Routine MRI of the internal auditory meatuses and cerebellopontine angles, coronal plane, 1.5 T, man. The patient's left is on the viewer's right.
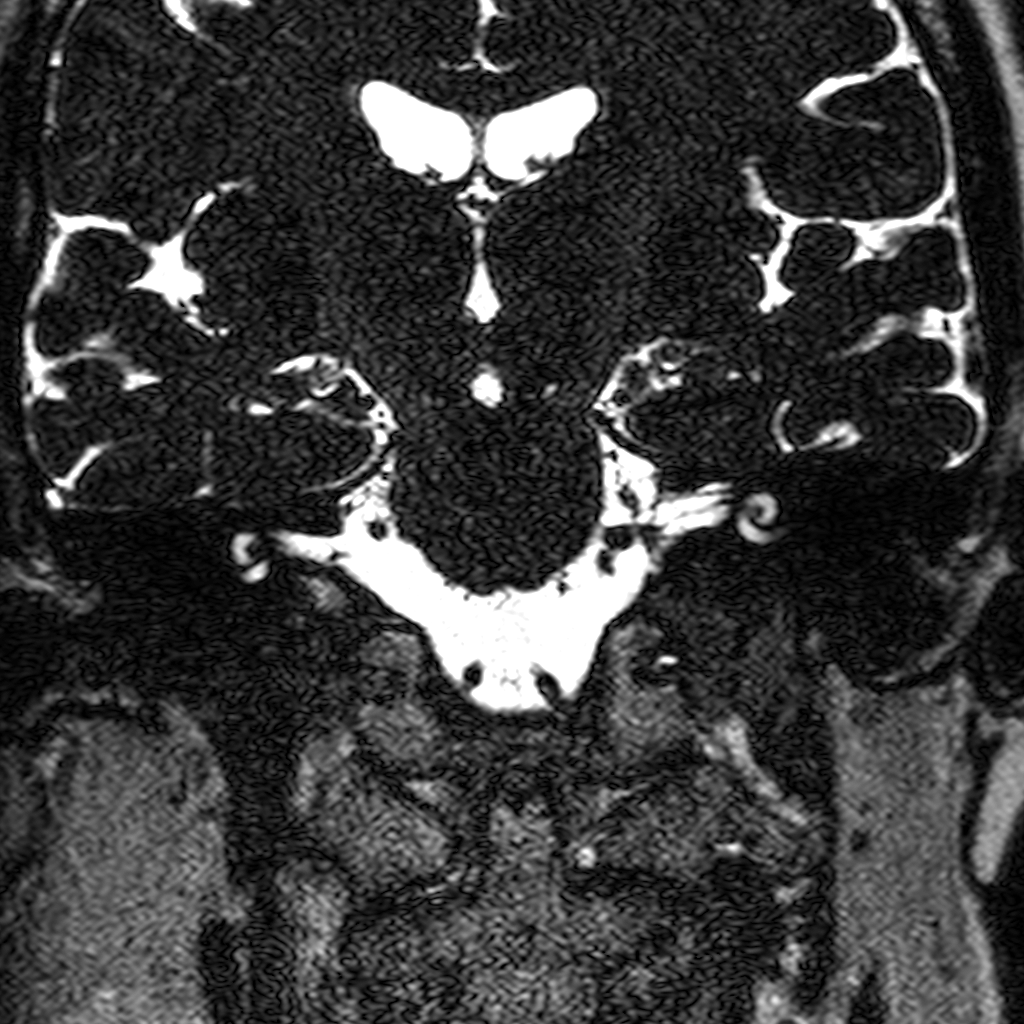
T2-weighted 3D DRIVE, slice 32 of 70 (counted from the front, 0.6 mm apart).
FINDINGS:
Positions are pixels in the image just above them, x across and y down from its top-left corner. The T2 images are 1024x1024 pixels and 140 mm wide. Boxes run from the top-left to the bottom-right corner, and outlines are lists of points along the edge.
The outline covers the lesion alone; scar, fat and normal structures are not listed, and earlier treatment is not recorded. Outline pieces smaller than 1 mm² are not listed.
Left vestibular schwannoma (acoustic neuroma): 2 parts, box left=599, top=526, right=672, bottom=572; box left=660, top=490, right=691, bottom=502.
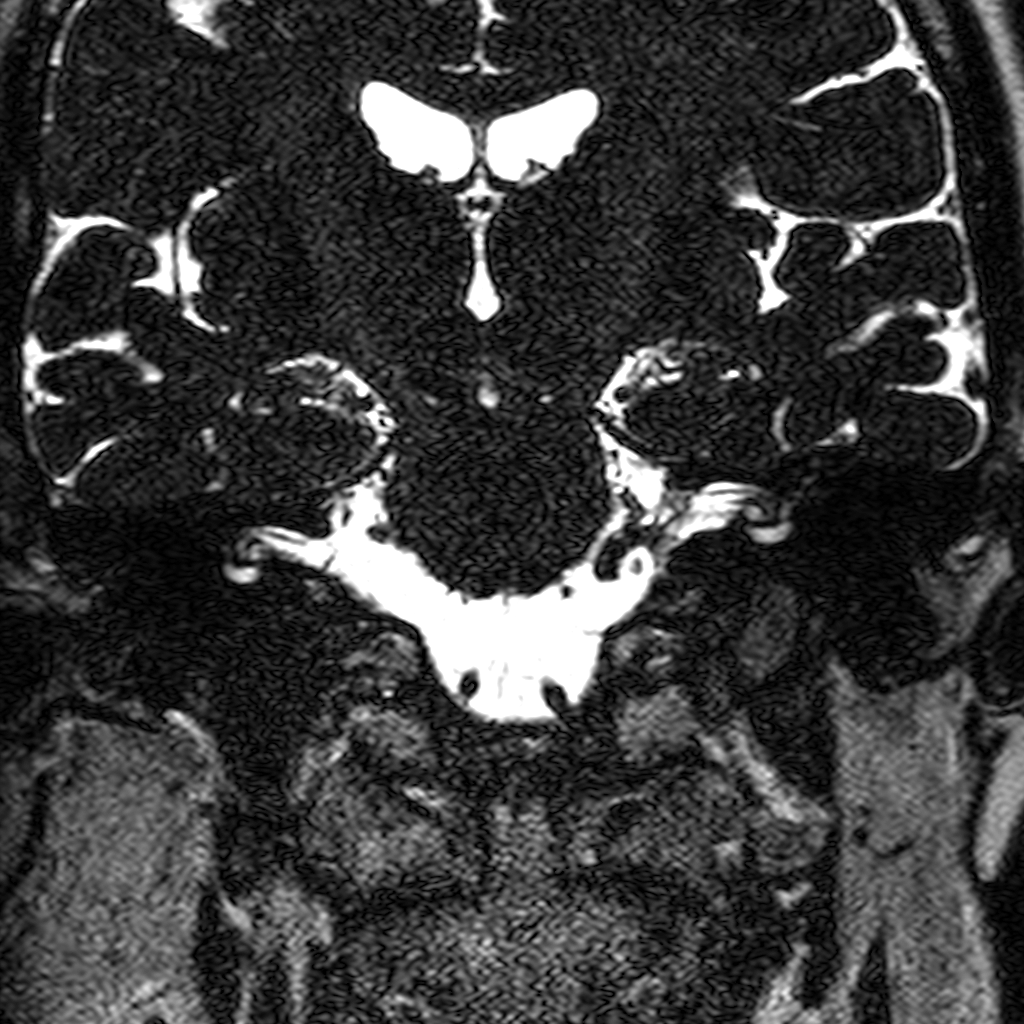
Slice 34 of 70, 1.2 mm further back.
The tumor on this image: 2 parts, outline [667, 526], [644, 525], [636, 518], [628, 518], [621, 535], [607, 541], [601, 555], [596, 560], [595, 577], [598, 582], [605, 583], [617, 577], [620, 558], [636, 547], [646, 547], [658, 566], [666, 566], [677, 548], [675, 539], [667, 534]; box left=661, top=490, right=696, bottom=519.
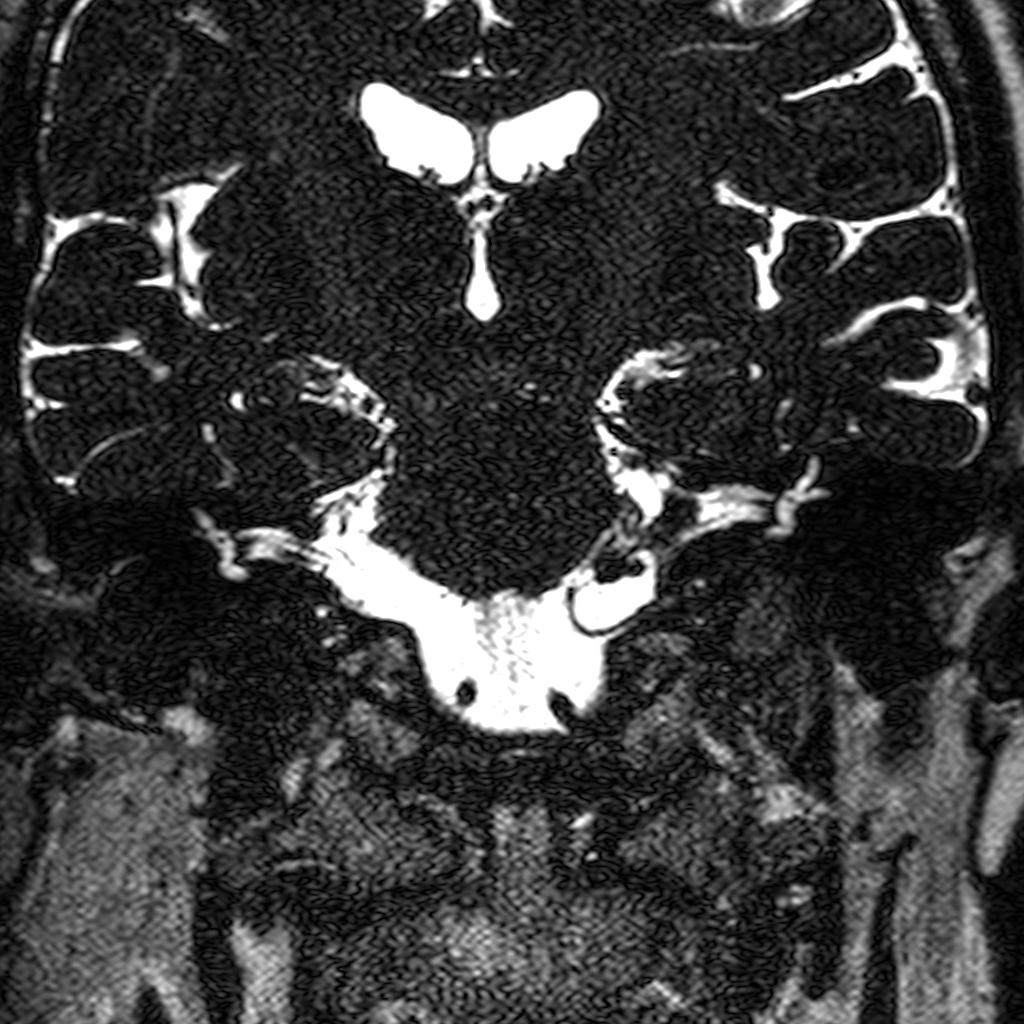
Slice 36 of 70, 1.2 mm further back.
The tumor on this image: outline [699, 492], [667, 492], [666, 505], [655, 524], [625, 519], [626, 533], [636, 539], [636, 544], [619, 549], [614, 542], [607, 544], [594, 561], [597, 582], [615, 584], [622, 577], [645, 572], [665, 575], [680, 561], [680, 541], [701, 525]. On this slice it is 19 mm along its longest axis and 9.3 mm across.
Summary:
These levels pass through the front part of a left vestibular schwannoma (acoustic neuroma) that spans 20 mm from front to back.